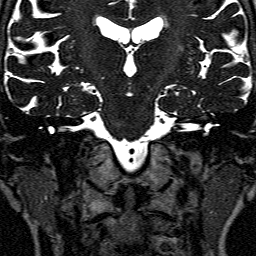
Coronal MRI of the internal auditory canals at 1 T in a woman, from routine clinical care. The patient's right is on the left of the image.
Slice 16 of 35, T2-weighted (0.7 mm spacing, numbered from anterior to posterior).
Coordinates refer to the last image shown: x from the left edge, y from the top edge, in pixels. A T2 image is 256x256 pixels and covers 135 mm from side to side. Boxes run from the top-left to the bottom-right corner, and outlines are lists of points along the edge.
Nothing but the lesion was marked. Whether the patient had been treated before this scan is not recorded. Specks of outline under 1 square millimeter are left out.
On the patient's left side there is a vestibular schwannoma (acoustic neuroma): box (x1=172 y1=125 x2=184 y2=130). It measures 7.5 x 4.4 mm on this slice (longest diameter and the width at right angles to it).
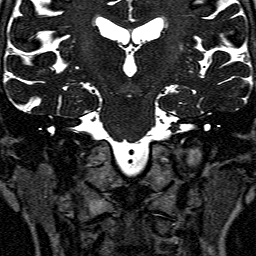
1.4 mm further back: slice 18/35.
Schwannoma, box (x1=169 y1=121 x2=180 y2=131). It measures 6.3 x 5.2 mm on this slice (longest diameter and the width at right angles to it).
The tumor is at its largest in this plane on slice 16: 7.5 x 4.4 mm. Over all slices it spans 9.1 mm from front to back, with a volume of 0.15 cm³.